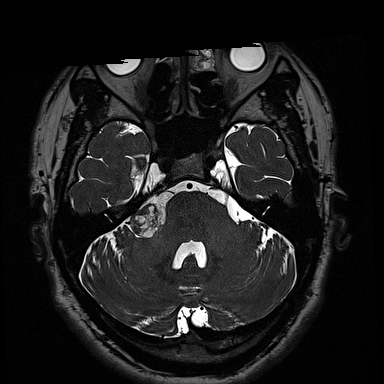
Axial MRI of the internal auditory canals at 3 T in a man, from routine clinical care. The patient's right is on the left of the image.
Slice 40 of 60, T2-weighted 3D SPACE (0.5 mm spacing, numbered from below).
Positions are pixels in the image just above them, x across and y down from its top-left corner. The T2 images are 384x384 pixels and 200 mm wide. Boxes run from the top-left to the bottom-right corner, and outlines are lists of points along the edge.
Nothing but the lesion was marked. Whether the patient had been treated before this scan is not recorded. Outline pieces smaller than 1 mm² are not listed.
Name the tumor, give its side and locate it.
Vestibular schwannoma (acoustic neuroma) on the right, outline [162,205], [150,202], [142,206], [141,209], [134,213], [130,218], [130,227], [132,231], [138,236], [145,238], [159,232], [166,223], [167,212]. Longest in-plane diameter 21 mm, perpendicular width 16 mm. It is darker than the cerebrospinal fluid.
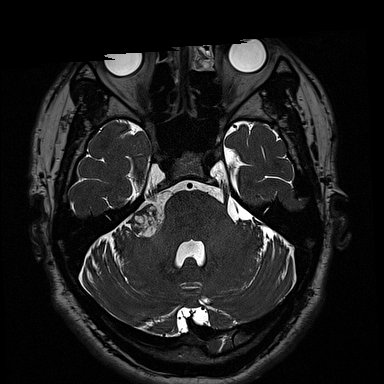
Slice 42 of 60, 1 mm higher.
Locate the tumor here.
The tumor on this image: outline [155,204], [148,204], [140,208], [132,215], [130,220], [130,228], [135,234], [137,234], [137,236], [142,238], [152,236], [163,225], [164,217], [159,207]. Longest in-plane diameter 19 mm, perpendicular width 16 mm. Its signal is lower than that of CSF on this sequence.
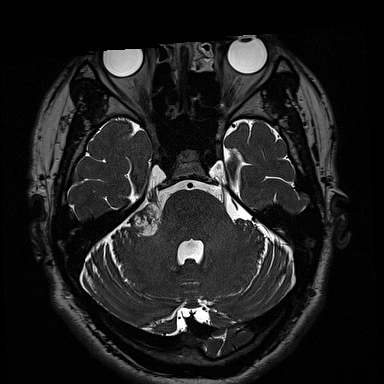
Slice 44 of 60, 1 mm higher.
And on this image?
The tumor on this image: outline [155,204], [148,204], [147,208], [136,212], [132,216], [131,228], [136,234], [146,237], [156,235], [157,230], [161,225], [161,210], [158,207], [158,205]. Longest in-plane diameter 19 mm, perpendicular width 16 mm.
These levels pass through the upper part of the tumor, which is 20 mm tall in all.